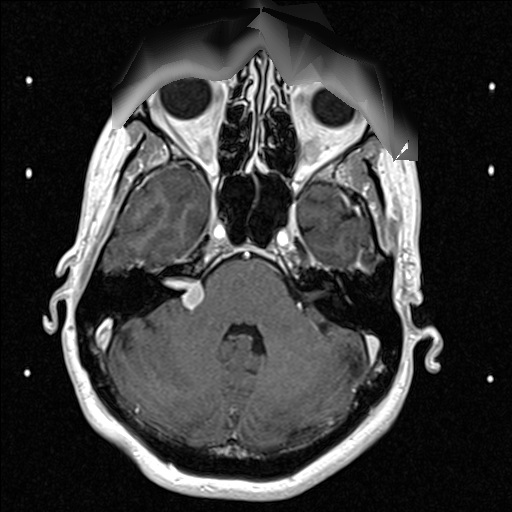
51-year-old woman. Axial 1.5 T MRI through the skull base and posterior fossa, done to plan Gamma Knife treatment; right side of the patient on the left.
Post-gadolinium T1-weighted image, slice 42/120 from the bottom; slice spacing 1.5 mm.
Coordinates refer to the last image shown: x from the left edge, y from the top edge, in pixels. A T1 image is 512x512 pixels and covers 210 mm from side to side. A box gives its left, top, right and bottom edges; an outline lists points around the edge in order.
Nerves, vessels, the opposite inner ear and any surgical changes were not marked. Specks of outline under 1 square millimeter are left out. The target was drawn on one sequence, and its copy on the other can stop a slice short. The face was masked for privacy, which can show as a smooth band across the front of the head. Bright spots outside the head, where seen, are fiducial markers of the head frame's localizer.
Right vestibular schwannoma: outline (166,281), (168,280), (173,279), (184,281), (191,283), (197,282), (201,284), (204,292), (203,298), (196,307), (186,307), (183,304), (182,300), (183,295), (187,292), (186,289), (174,289), (166,284). Longest in-plane diameter 17 mm, perpendicular width 11 mm. The lesion enhances fairly homogeneously.
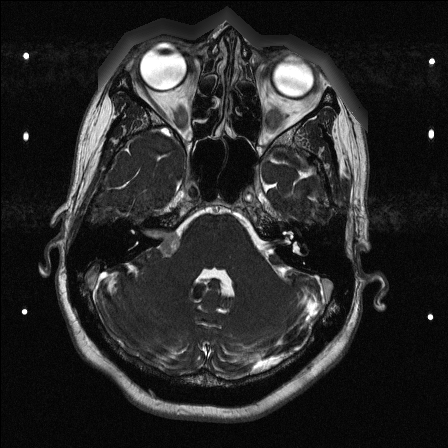
Nearly the same level, CISS, slice 29/80.
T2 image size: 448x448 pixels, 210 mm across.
Tumor: outline (179,247), (172,254), (164,255), (162,251), (160,248), (161,245), (164,242), (164,239), (153,238), (147,235), (146,233), (149,231), (153,230), (163,231), (169,234), (174,233), (177,234), (179,239). Longest in-plane diameter 17 mm, perpendicular width 11 mm. Compared with the bright fluid it appears gray.
Largest axial size 17 x 11 mm, craniocaudal extent 9 mm, volume 0.68 cm³ (from the T1 outlines on all slices).